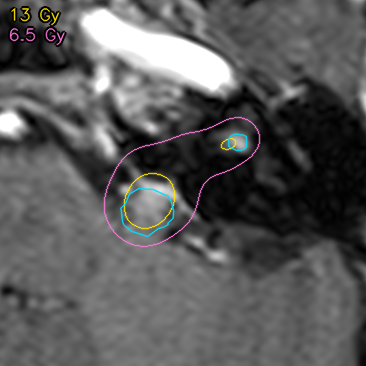
Close-up axial MR images (50 mm field) with the lines of a single-session Gamma Knife plan; 78-year-old female patient, patient's left on the viewer's right.
Lower level, contrast-enhanced T1-weighted 3D gradient-echo.
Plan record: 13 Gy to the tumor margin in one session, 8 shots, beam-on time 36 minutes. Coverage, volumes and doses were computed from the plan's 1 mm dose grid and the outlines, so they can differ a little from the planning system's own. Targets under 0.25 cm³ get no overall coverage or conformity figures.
Cyan: the target, a left vestibular schwannoma (acoustic neuroma). Yellow: the 13 Gy prescription isodose line. Pink: the 6.5 Gy line, half the prescription. On this slice about 74% of the target is inside the prescription isodose, and the rest lies outside it.
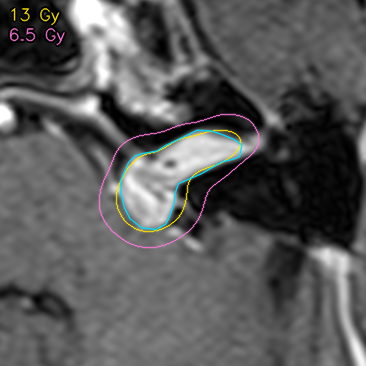
Level of the largest cross-section, contrast-enhanced T1-weighted 3D gradient-echo.
On this slice about 96% of the target is inside the prescription isodose.
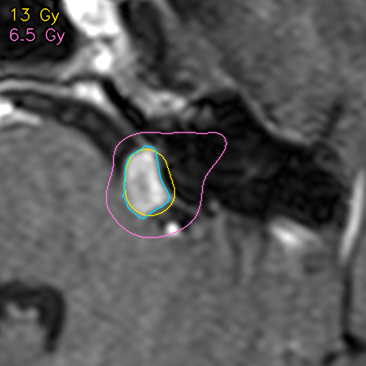
Upper level, contrast-enhanced T1-weighted 3D gradient-echo.
On this slice about 94% of the target is inside the prescription isodose.
The target volume is 0.59 cm³ and the prescription isodose volume is 0.67 cm³. Coverage is about 92% and selectivity about 0.81, for a Paddick conformity index of about 0.75. The gradient index is about 3.0. The maximum dose is about 26 Gy, so the prescription falls on the 51% isodose.